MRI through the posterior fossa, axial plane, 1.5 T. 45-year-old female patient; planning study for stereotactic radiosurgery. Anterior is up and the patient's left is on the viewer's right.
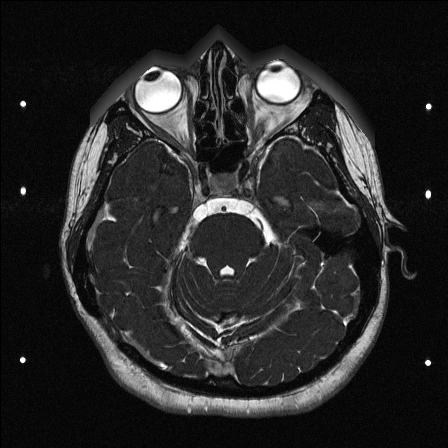
High-resolution T2-weighted (CISS), slice 34 of 80 (counted upward, 1.5 mm apart).
FINDINGS:
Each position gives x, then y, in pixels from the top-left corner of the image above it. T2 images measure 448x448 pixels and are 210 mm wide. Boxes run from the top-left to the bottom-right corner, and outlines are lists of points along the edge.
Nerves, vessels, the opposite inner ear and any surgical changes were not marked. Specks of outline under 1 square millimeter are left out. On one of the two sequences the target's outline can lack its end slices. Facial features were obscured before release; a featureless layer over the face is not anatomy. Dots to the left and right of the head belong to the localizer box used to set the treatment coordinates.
There is a right-sided vestibular schwannoma, box [186, 250, 193, 259]. It measures 4.4 x 3.4 mm on this slice (longest diameter and the width at right angles to it).
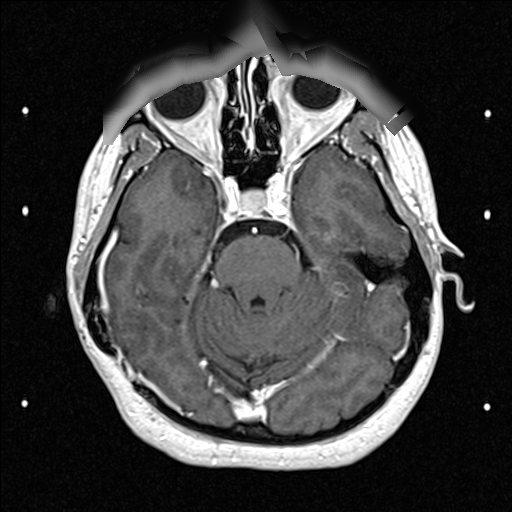
T1-weighted with contrast image at about the same level (slice 46 of 120).
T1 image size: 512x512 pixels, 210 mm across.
Schwannoma, box [211, 278, 219, 289]. It measures 4.6 x 3.6 mm on this slice (longest diameter and the width at right angles to it). The lesion enhances.
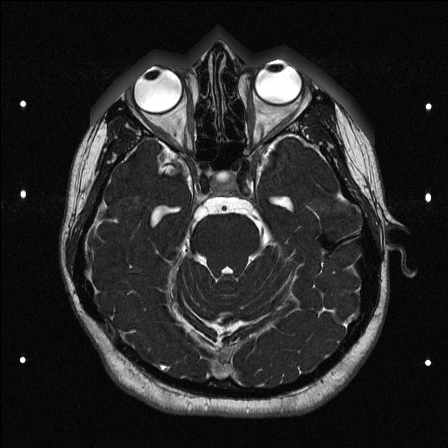
Slice 35 of 80, high-resolution T2-weighted (CISS).
Schwannoma, box [186, 251, 194, 259]. It measures 4 x 3.8 mm on this slice (longest diameter and the width at right angles to it).
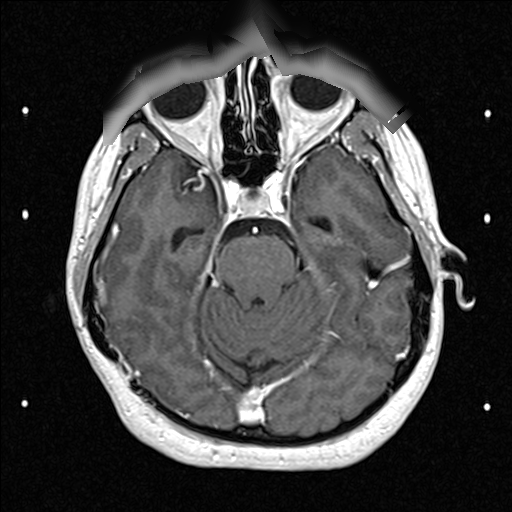
T1-weighted with contrast image at about the same level (slice 47 of 120).
Schwannoma, box [211, 279, 220, 288]. It measures 3.9 x 3.8 mm on this slice (longest diameter and the width at right angles to it).
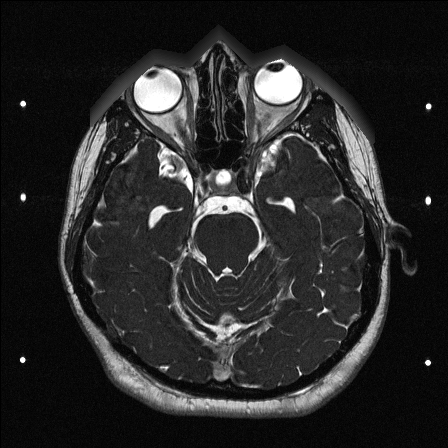
Slice 36 of 80, high-resolution T2-weighted (CISS).
Schwannoma, box [187, 251, 194, 258]. It measures 3.5 x 3.1 mm on this slice (longest diameter and the width at right angles to it).
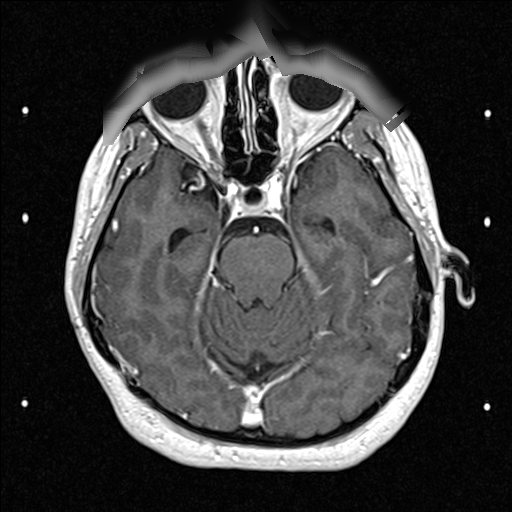
T1-weighted with contrast image at about the same level (slice 48 of 120).
Schwannoma, box [212, 279, 219, 287]. It measures 3.5 x 3 mm on this slice (longest diameter and the width at right angles to it). The lesion enhances. This slice clips the upper edge of the tumor.
Summary:
These levels pass through the upper part of the tumor, which is 20 mm tall in all.